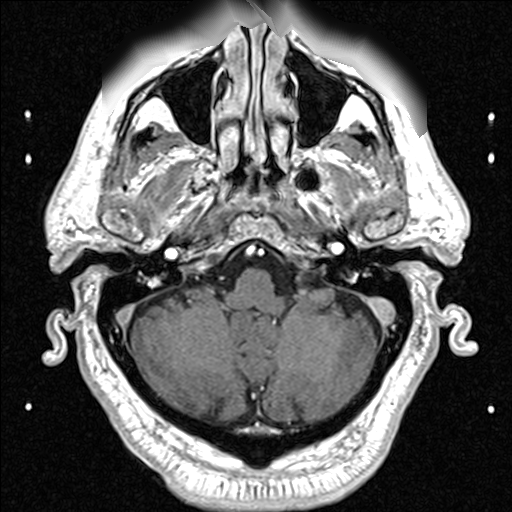
Stereotactic planning MRI (1.5 T), axial, 69-year-old male patient. Standard radiological display.
Slice 27 of 120, contrast-enhanced T1-weighted (1.5 mm spacing, numbered from below).
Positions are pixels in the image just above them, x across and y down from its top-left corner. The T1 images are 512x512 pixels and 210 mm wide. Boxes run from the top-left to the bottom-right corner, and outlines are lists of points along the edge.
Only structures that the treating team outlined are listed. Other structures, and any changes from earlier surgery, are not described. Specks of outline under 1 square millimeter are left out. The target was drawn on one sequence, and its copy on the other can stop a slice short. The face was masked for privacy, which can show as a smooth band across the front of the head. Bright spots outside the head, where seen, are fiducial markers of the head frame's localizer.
Left vestibular schwannoma: 2 parts, outline [309, 293], [316, 290], [323, 289], [327, 292], [327, 298], [325, 300], [318, 302], [313, 302], [309, 299]; box left=297, top=288, right=306, bottom=295. This is the lowest slice with a tumor outline.
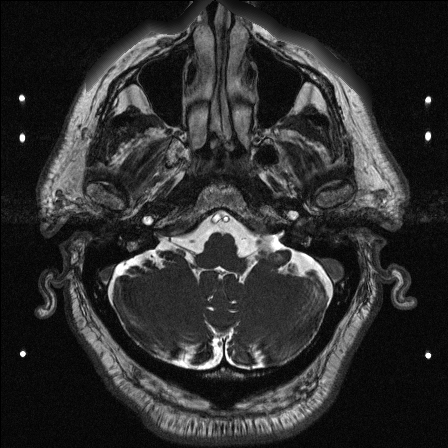
Heavily T2-weighted 3D CISS image at about the same level (slice 21 of 80).
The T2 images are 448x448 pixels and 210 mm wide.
Tumor: box left=258, top=249, right=267, bottom=257. Longest in-plane diameter 5.1 mm, perpendicular width 3.6 mm.
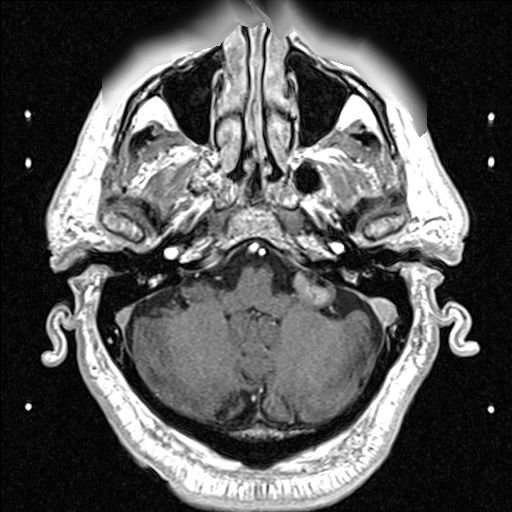
Contrast-enhanced T1-weighted, one slice higher (28/120).
Tumor: outline [329, 304], [322, 307], [311, 307], [302, 301], [293, 287], [295, 277], [298, 273], [302, 276], [308, 282], [313, 286], [320, 289], [326, 288], [331, 289], [332, 295]. Longest in-plane diameter 18 mm, perpendicular width 12 mm. Enhancement is strong and mostly uniform.
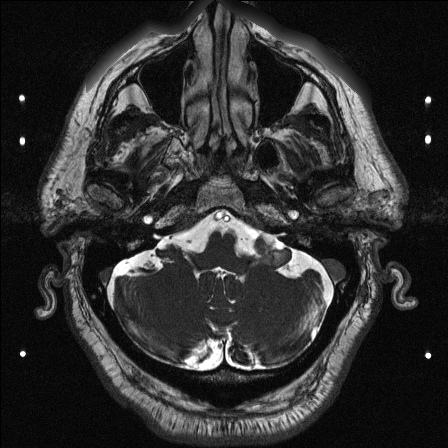
Heavily T2-weighted 3D CISS image at about the same level (slice 22 of 80).
Tumor: outline [286, 263], [279, 266], [270, 266], [262, 261], [255, 249], [256, 241], [258, 237], [262, 239], [267, 245], [272, 248], [287, 251], [289, 256]. Longest in-plane diameter 18 mm, perpendicular width 12 mm. It is darker than the cerebrospinal fluid.
These levels pass through the lower part of a left vestibular schwannoma that spans 18 mm from bottom to top.